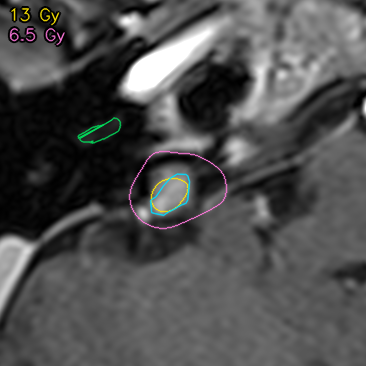
Gamma Knife treatment plan for a 54-year-old woman, shown on enlarged axial MRI (50 mm across). The patient's right is on the left of the image.
T1-weighted with contrast, lower part of the target.
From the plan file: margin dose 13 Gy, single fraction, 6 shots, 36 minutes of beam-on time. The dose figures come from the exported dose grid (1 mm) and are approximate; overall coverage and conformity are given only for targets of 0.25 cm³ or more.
Cyan: the target, a right vestibular schwannoma. Yellow: the 13 Gy prescription isodose line. Pink: the 6.5 Gy line, half the prescription. Green: the right cochlea. The prescription line covers about 81% of the target on this slice. The cochlea lies outside the 6.5 Gy line on this slice.
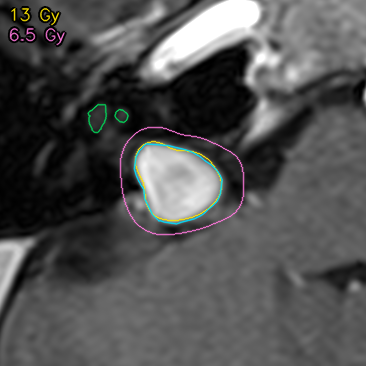
Level of the largest cross-section, T1-weighted with contrast.
The prescription line covers about 96% of the target on this slice. The cochlea lies outside the 6.5 Gy line on this slice.
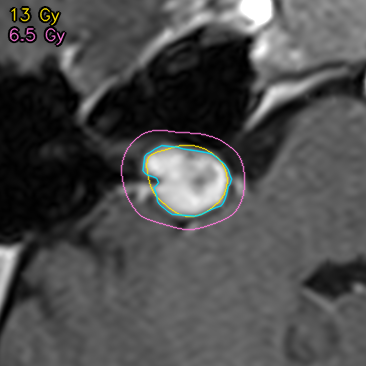
Upper level, T1-weighted with contrast.
The prescription line covers about 93% of the target on this slice.
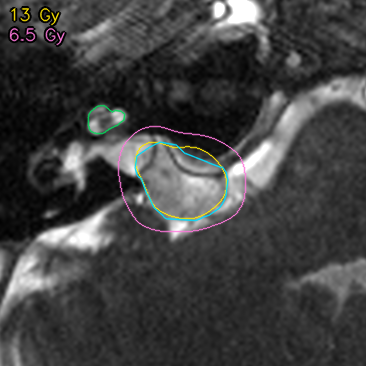
Cochlear level, CISS.
The prescription line covers about 96% of the target on this slice. The cochlea lies outside the 6.5 Gy line on this slice.
Target 0.64 cm³; prescription isodose volume 0.65 cm³; coverage ~94%; selectivity ~0.92; Paddick conformity index ~0.87; gradient index ~2.7; maximum dose ~25 Gy (prescription at the 51% isodose).
Whole-cochlea dose: mean ~2.3 Gy, maximum ~3.3 Gy.